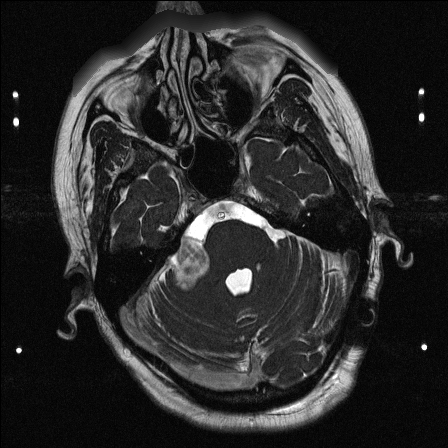
Stereotactic planning MRI (1.5 T), axial, 66-year-old female patient. Standard radiological display.
Thin-slice T2-weighted CISS, slice 24 of 80 (counted upward, 1.5 mm apart).
Findings:
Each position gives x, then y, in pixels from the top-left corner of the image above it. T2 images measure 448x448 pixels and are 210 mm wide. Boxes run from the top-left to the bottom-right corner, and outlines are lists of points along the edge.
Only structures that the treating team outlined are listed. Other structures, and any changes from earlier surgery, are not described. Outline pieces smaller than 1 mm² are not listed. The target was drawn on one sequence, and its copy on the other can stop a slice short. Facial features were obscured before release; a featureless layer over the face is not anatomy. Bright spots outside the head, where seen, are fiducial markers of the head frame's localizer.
Acoustic neuroma (vestibular schwannoma) on the right, outline (190, 238), (197, 242), (205, 250), (208, 257), (209, 263), (208, 272), (203, 277), (198, 280), (192, 289), (189, 290), (178, 286), (175, 278), (178, 259), (182, 241). Longest in-plane diameter 24 mm, perpendicular width 16 mm. It is darker than the cerebrospinal fluid.
Summary:
This level passes through the upper part of the tumor, which is 21 mm tall in all.